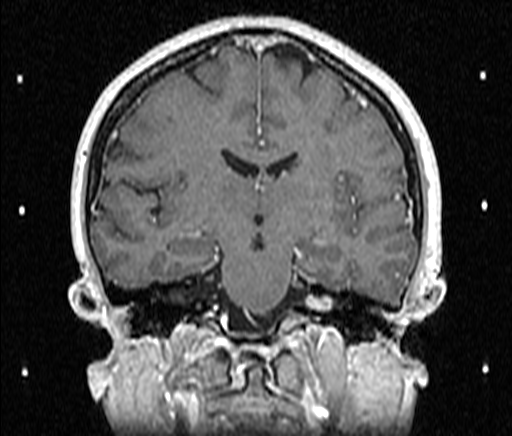
Coronal reformats of a 1.5 T MRI of the head in a 57-year-old female patient, acquired in the axial plane for Gamma Knife radiosurgery planning. The head is up and the patient's right is on the left of the image.
Coronal view, post-gadolinium T1-weighted.
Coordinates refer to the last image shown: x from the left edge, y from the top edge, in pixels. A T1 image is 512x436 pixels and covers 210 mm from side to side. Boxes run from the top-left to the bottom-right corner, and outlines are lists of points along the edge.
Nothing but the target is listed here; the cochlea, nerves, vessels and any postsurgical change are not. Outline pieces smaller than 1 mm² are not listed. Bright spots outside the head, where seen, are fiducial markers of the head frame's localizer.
Left vestibular schwannoma: box {"x1": 306, "y1": 295, "x2": 333, "y2": 313}. It measures 11 mm from side to side and 7.4 mm from top to bottom in this plane. The lesion enhances fairly homogeneously.
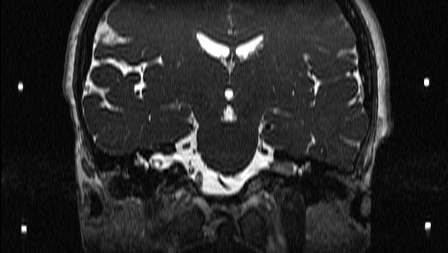
Heavily T2-weighted 3D CISS, same coronal plane.
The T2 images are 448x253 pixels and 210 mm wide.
Tumor: box {"x1": 270, "y1": 160, "x2": 294, "y2": 176}. It measures 11 mm from side to side and 7.5 mm from top to bottom in this plane. Compared with the bright fluid it appears gray.
Overall extent on T1: 11 mm transverse, 8.3 mm anteroposterior, 7.5 mm craniocaudal. Volume 0.33 cm³.